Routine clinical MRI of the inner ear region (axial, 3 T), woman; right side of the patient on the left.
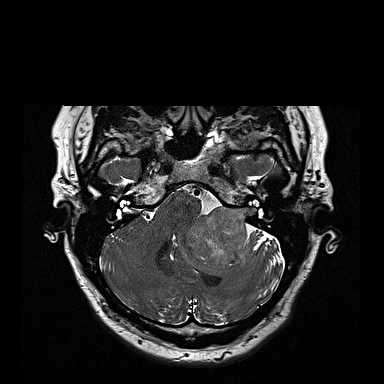
Slice 34 of 80, high-resolution T2-weighted (SPACE) (0.5 mm spacing, numbered from below).
Findings:
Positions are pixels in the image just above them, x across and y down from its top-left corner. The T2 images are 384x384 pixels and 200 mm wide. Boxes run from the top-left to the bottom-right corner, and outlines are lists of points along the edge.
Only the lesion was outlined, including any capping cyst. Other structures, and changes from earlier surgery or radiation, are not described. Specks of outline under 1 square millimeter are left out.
Vestibular schwannoma on the left, box left=187, top=207, right=258, bottom=267. It measures 42 x 31 mm on this slice (longest diameter and the width at right angles to it). Its signal is lower than that of CSF on this sequence.
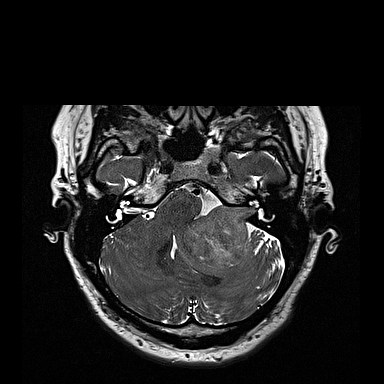
Slice 36 of 80.
The tumor on this image: box left=183, top=205, right=257, bottom=267. It measures 42 x 32 mm on this slice (longest diameter and the width at right angles to it). It is darker than the cerebrospinal fluid.
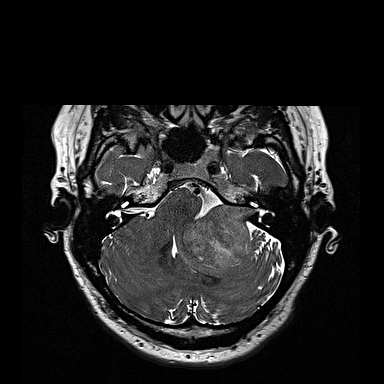
Slice 38 of 80.
The tumor on this image: box left=183, top=205, right=256, bottom=268. It measures 41 x 32 mm on this slice (longest diameter and the width at right angles to it). It is darker than the cerebrospinal fluid.
Summary:
Left vestibular schwannoma, 42 x 32 mm at its widest on T2, 35 mm craniocaudally; volume 16.5 cm³.